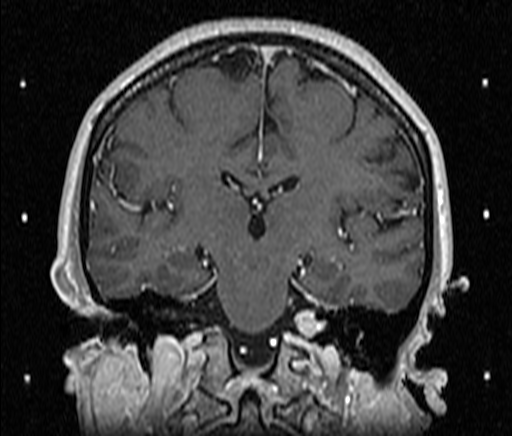
Stereotactic planning MRI (1.5 T), 53-year-old woman, reformatted in the coronal plane from axial slices. Superior is up; the patient's left is on the viewer's right.
T1-weighted with contrast, coronal plane.
FINDINGS:
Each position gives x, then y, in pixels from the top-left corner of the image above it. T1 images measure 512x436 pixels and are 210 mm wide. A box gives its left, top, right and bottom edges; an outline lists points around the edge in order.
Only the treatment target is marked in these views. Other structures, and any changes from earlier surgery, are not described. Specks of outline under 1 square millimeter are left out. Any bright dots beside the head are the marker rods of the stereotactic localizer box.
Left acoustic neuroma (vestibular schwannoma): box x1=294, y1=310, x2=326, y2=338. Transverse 13 mm, craniocaudal 11 mm in this plane. Enhancement is strong and mostly uniform.
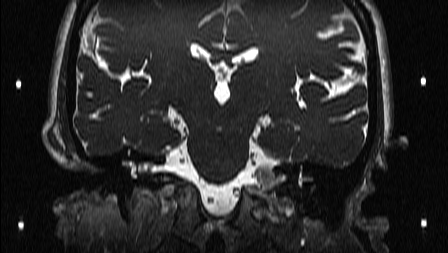
The same plane, CISS.
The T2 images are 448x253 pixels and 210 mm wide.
The tumor on this image: box x1=255, y1=165, x2=283, y2=190. Transverse 13 mm, craniocaudal 12 mm in this plane. It is darker than the cerebrospinal fluid.
Summary:
From the outlines on all axial T1 slices, the tumor spans 14 mm from side to side, 11 mm from front to back and 12 mm from bottom to top; its volume is 0.76 cm³.